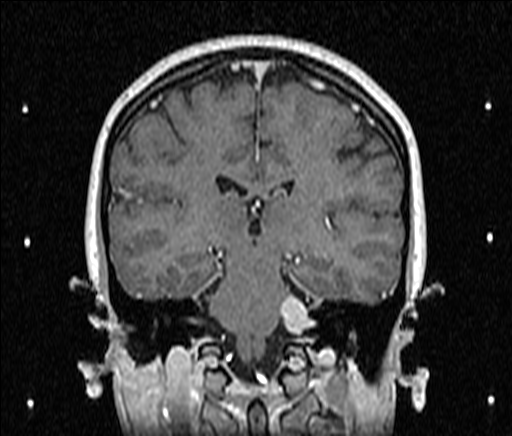
Stereotactic planning MRI (1.5 T), 29-year-old woman, reformatted in the coronal plane from axial slices. Superior is up; the patient's left is on the viewer's right.
Coronal view 1/3 (anterior first), contrast-enhanced T1-weighted.
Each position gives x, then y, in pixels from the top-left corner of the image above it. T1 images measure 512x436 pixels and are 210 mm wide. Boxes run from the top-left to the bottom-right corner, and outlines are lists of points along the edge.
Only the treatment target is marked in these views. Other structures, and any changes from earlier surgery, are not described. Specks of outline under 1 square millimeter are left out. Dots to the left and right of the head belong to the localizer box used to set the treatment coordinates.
Vestibular schwannoma on the left, box (x1=280 y1=296 x2=315 y2=334). Transverse 14 mm, craniocaudal 16 mm in this plane. Enhancement is strong and mostly uniform.
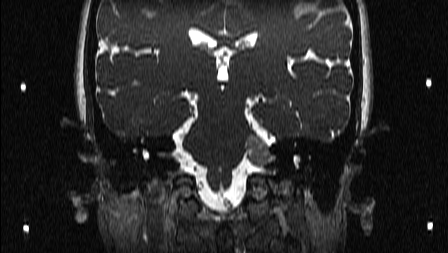
The same plane, CISS.
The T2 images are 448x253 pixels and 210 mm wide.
Tumor: box (x1=245 y1=134 x2=276 y2=168). Transverse 15 mm, craniocaudal 16 mm in this plane. Its signal is lower than that of CSF on this sequence.
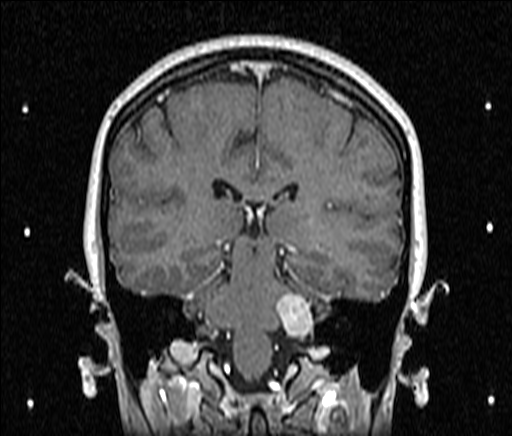
Coronal view 2/3 (anterior first), contrast-enhanced T1-weighted.
Tumor: box (x1=276 y1=292 x2=312 y2=338). Transverse 15 mm, craniocaudal 19 mm in this plane.
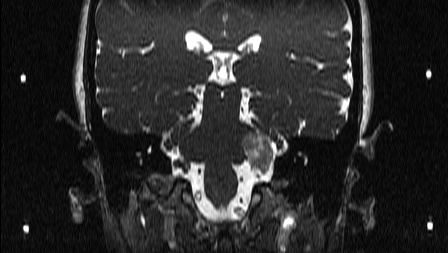
The same plane, CISS.
Tumor: box (x1=241 y1=131 x2=273 y2=171). Transverse 15 mm, craniocaudal 19 mm in this plane.
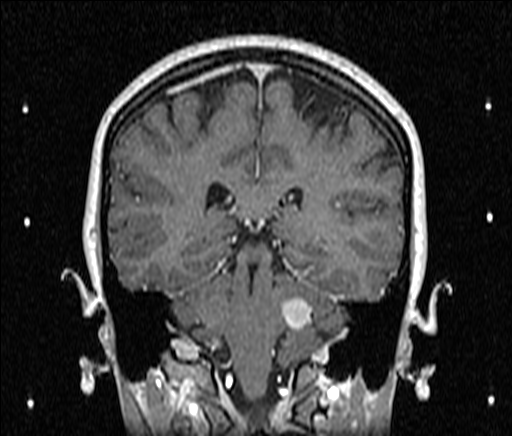
Coronal view 3/3 (anterior first), contrast-enhanced T1-weighted.
Tumor: box (x1=281 y1=298 x2=311 y2=331). Transverse 12 mm, craniocaudal 14 mm in this plane.
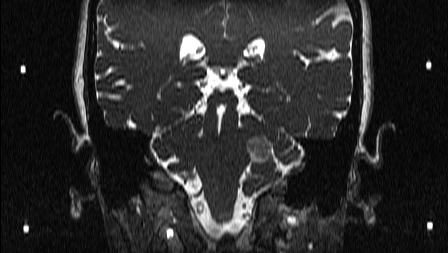
The same plane, CISS.
Tumor: box (x1=246 y1=136 x2=272 y2=165). Transverse 12 mm, craniocaudal 14 mm in this plane. It is darker than the cerebrospinal fluid.
From the outlines on all axial T1 slices, the tumor spans 18 mm from side to side, 18 mm from front to back and 20 mm from bottom to top; its volume is 2.0 cm³.